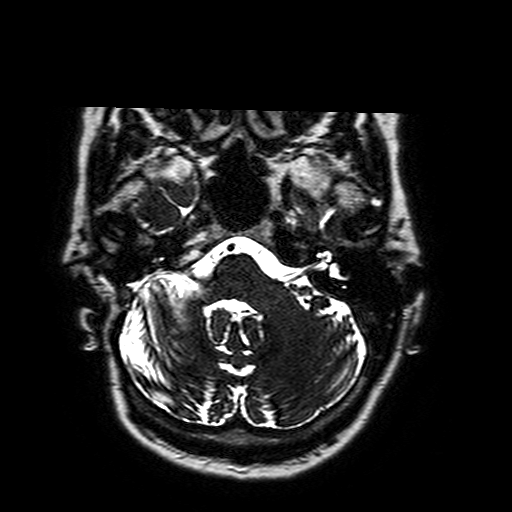
Routine clinical MRI of the inner ear region (axial, 1.5 T), woman; right side of the patient on the left.
T2-weighted 3D DRIVE, slice 38 of 72 (counted upward, 0.6 mm apart).
Findings:
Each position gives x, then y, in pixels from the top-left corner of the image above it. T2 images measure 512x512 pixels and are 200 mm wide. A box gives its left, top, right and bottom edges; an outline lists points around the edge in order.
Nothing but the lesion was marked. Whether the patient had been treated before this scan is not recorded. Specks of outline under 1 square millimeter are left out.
Right vestibular schwannoma: box left=190, top=275, right=197, bottom=281. On this slice it is 3.3 mm along its longest axis and 1.8 mm across. This is the lowest slice with a tumor outline.
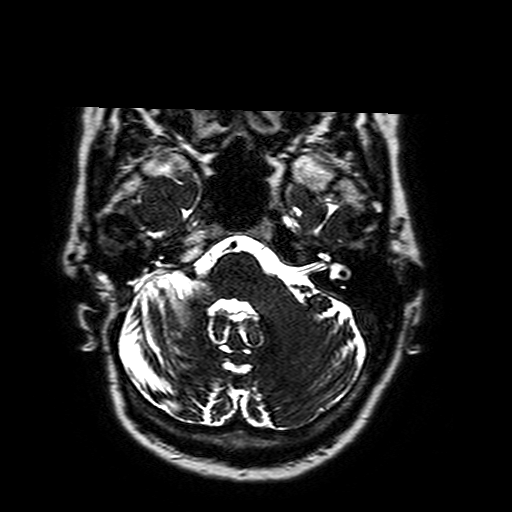
Slice 40 of 72.
The tumor on this image: box left=183, top=266, right=197, bottom=280. On this slice it is 6.7 mm along its longest axis and 5 mm across.
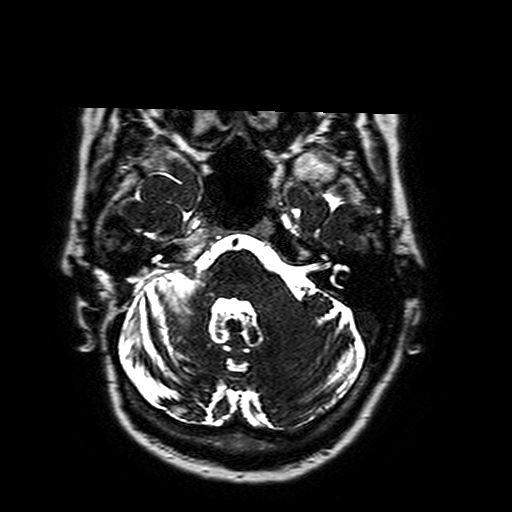
Slice 42 of 72.
The tumor on this image: outline [172, 263], [172, 265], [171, 265], [172, 268], [176, 268], [181, 273], [183, 273], [187, 278], [189, 278], [189, 279], [194, 279], [195, 278], [195, 276], [196, 276], [196, 267], [193, 264]. On this slice it is 11 mm along its longest axis and 5.8 mm across. Its signal is lower than that of CSF on this sequence.
Impression:
These levels pass through the lower part of the tumor, which is 6 mm tall in all.